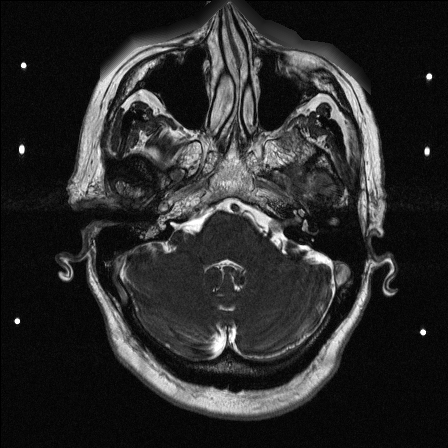
MRI through the posterior fossa, axial plane, 1.5 T. 70-year-old female patient; planning study for stereotactic radiosurgery. Anterior is up and the patient's left is on the viewer's right.
Slice 35 of 80, heavily T2-weighted 3D CISS (1.5 mm spacing, numbered from below).
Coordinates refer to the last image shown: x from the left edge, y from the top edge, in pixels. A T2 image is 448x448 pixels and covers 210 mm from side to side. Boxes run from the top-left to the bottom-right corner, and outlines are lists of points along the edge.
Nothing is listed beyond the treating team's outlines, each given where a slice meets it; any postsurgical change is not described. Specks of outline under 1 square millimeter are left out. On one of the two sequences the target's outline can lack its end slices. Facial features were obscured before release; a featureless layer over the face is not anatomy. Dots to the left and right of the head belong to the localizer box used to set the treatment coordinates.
Left vestibular schwannoma: box left=270, top=220, right=294, bottom=231. On this slice it is 11 mm along its longest axis and 4.9 mm across.
This level passes through the lower part of a left vestibular schwannoma that spans 9 mm from bottom to top.